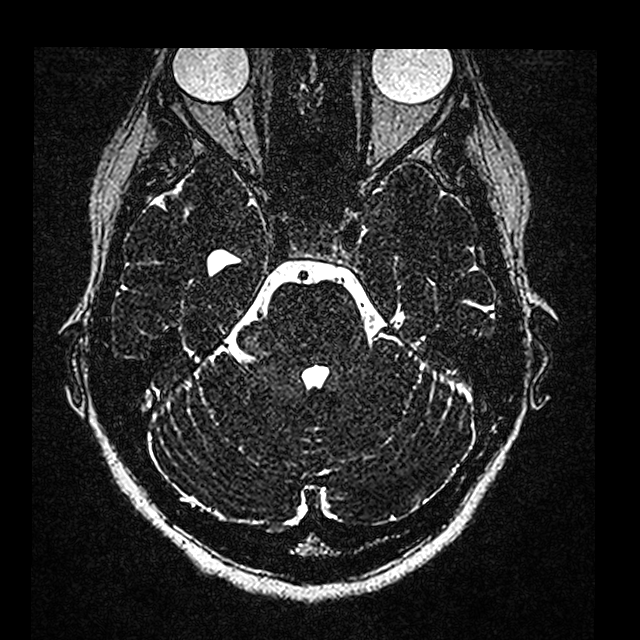
Routine MRI of the internal auditory meatuses and cerebellopontine angles, axial plane, 1.5 T, female patient. The patient's left is on the viewer's right. The plane is angled, so extents across slices are measured along the stack.
High-resolution T2-weighted (SPACE) image, slice 53/72 from the bottom; slice spacing 0.6 mm.
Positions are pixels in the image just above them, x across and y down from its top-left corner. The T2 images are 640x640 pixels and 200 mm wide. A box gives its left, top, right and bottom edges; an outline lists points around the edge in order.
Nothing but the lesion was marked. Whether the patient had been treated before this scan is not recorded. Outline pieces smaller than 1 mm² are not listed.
There is a right-sided vestibular schwannoma (acoustic neuroma), outline (252 321), (251 323), (245 325), (238 332), (236 344), (239 349), (245 351), (247 354), (262 357), (274 350), (275 339), (267 326), (260 321). Longest in-plane diameter 12 mm, perpendicular width 11 mm. Its signal is lower than that of CSF on this sequence.
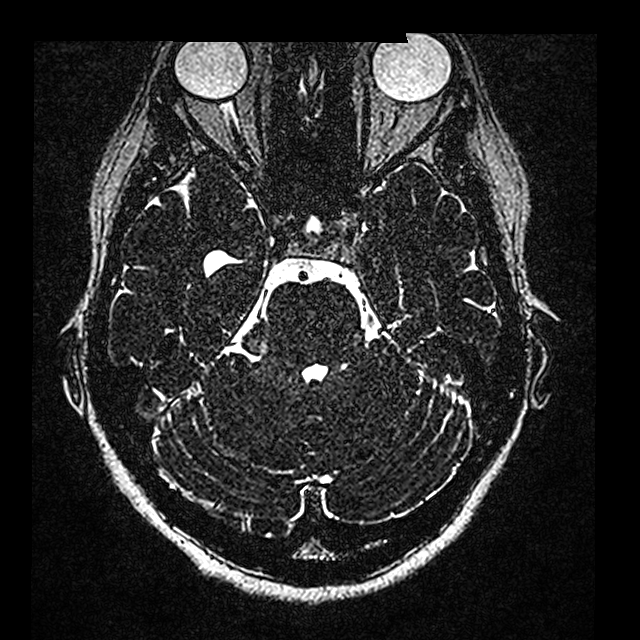
Slice 55 of 72, 1.2 mm higher.
Schwannoma, outline (265 324), (254 325), (242 337), (242 347), (246 351), (246 353), (249 353), (251 355), (258 355), (259 354), (259 350), (265 341). Longest in-plane diameter 11 mm, perpendicular width 7.3 mm. Its signal is lower than that of CSF on this sequence.
These levels pass through the upper part of a right vestibular schwannoma (acoustic neuroma) that spans 17 mm from bottom to top.